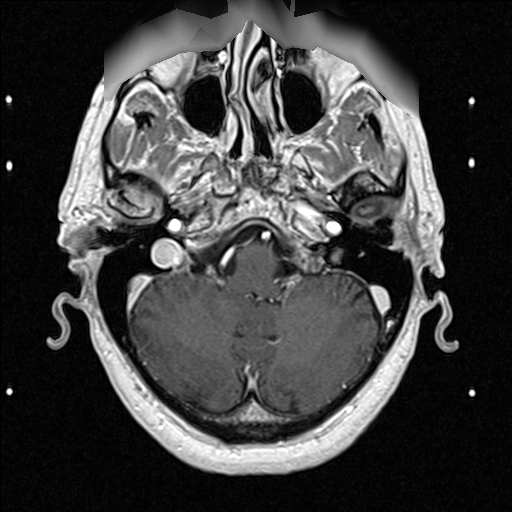
Stereotactic planning MRI (1.5 T), axial, 61-year-old male patient. Standard radiological display.
Slice 37 of 120, post-gadolinium T1-weighted (1.5 mm spacing, numbered from below).
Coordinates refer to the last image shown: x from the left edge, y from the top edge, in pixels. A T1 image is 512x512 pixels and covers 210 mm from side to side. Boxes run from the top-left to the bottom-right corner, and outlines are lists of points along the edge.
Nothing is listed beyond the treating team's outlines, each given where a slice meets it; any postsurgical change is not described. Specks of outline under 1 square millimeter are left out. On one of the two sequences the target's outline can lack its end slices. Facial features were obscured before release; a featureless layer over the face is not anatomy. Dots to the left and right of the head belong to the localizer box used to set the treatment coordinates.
Left acoustic neuroma (vestibular schwannoma): outline (290, 257), (296, 251), (303, 251), (308, 255), (322, 258), (323, 263), (322, 268), (316, 274), (310, 274), (299, 268), (291, 261). On this slice it is 14 mm along its longest axis and 8 mm across. This slice clips the lower edge of the tumor.
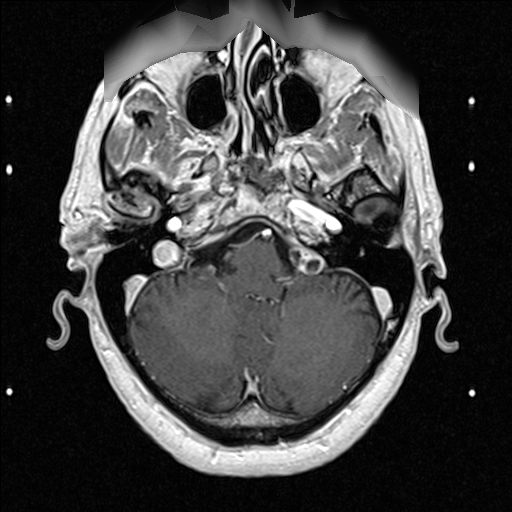
Next slice up, post-gadolinium T1-weighted (38 of 120).
Schwannoma, outline (324, 267), (317, 274), (304, 274), (291, 264), (289, 256), (289, 250), (294, 247), (302, 247), (312, 251), (324, 259), (325, 263). On this slice it is 16 mm along its longest axis and 10 mm across. Much of its interior does not enhance and looks cystic.
These levels pass through the lower part of the tumor, which is 15 mm tall in all.